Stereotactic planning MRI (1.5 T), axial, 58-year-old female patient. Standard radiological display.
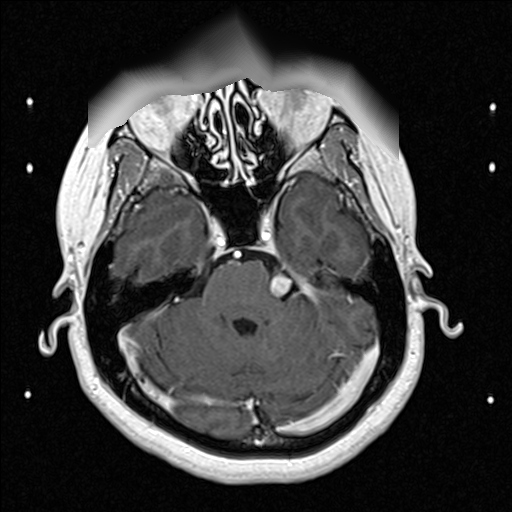
Contrast-enhanced T1-weighted, slice 36 of 120 (counted upward, 1.5 mm apart).
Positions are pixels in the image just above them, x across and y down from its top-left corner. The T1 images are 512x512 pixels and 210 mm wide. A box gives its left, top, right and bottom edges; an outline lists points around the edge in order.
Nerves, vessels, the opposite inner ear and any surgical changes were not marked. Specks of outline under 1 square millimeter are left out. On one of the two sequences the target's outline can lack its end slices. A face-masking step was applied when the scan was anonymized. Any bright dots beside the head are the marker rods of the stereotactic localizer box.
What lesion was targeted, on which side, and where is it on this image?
There is a left-sided acoustic neuroma (vestibular schwannoma), box {"left": 271, "top": 276, "right": 292, "bottom": 297}. It measures 9.8 x 8.1 mm on this slice (longest diameter and the width at right angles to it). The lesion enhances fairly homogeneously.
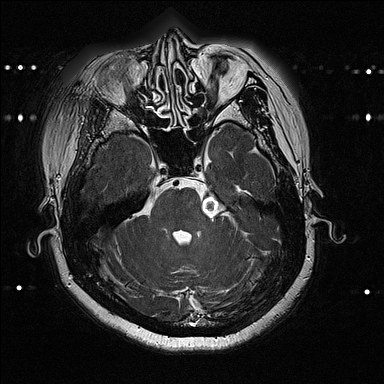
Nearly the same level, high-resolution T2-weighted, slice 23/40.
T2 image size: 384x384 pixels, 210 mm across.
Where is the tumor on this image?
Tumor: box {"left": 202, "top": 199, "right": 216, "bottom": 213}. It measures 8.5 x 7.5 mm on this slice (longest diameter and the width at right angles to it).
This level passes through the upper part of the tumor, which is 21 mm tall in all.